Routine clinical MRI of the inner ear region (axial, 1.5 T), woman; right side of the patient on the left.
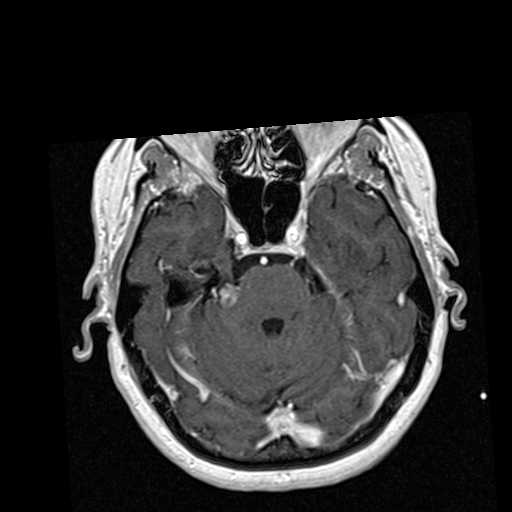
Slice 42 of 120, post-gadolinium T1-weighted (1.5 mm spacing, numbered from below).
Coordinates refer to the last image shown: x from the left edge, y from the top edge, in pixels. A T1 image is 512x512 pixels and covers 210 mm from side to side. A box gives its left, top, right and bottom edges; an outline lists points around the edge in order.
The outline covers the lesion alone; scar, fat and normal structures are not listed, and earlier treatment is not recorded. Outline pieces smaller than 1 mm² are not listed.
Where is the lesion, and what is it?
On the patient's right side there is a vestibular schwannoma: box x1=220, y1=284, x2=238, y2=309. Longest in-plane diameter 11 mm, perpendicular width 7.8 mm. It is bright after contrast.
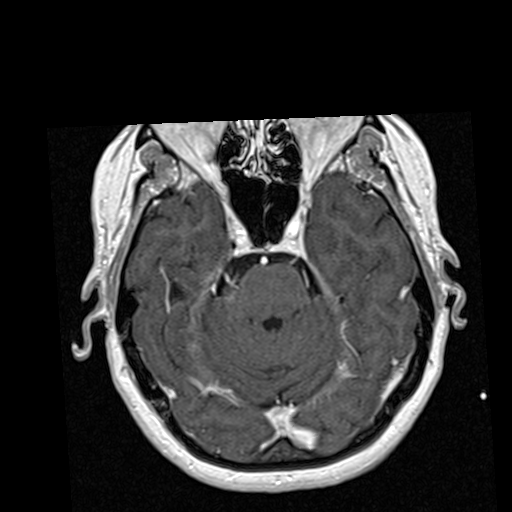
1.5 mm higher: slice 43/120.
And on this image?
Tumor: box x1=225, y1=292, x2=236, y2=304. Longest in-plane diameter 6.1 mm, perpendicular width 4.1 mm. This slice clips the upper edge of the tumor.
These levels pass through the upper part of a right vestibular schwannoma that spans 18 mm from bottom to top.